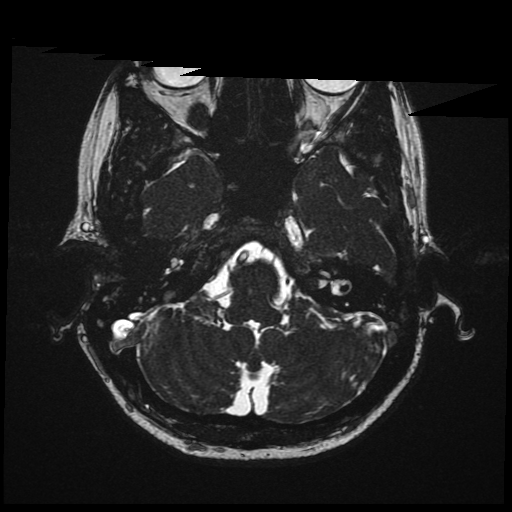
Axial MRI of the internal auditory canals at 1.5 T in a woman, from routine clinical care. The patient's right is on the left of the image.
Slice 31 of 64, heavily T2-weighted 3D FIESTA (0.5 mm spacing, numbered from below).
FINDINGS:
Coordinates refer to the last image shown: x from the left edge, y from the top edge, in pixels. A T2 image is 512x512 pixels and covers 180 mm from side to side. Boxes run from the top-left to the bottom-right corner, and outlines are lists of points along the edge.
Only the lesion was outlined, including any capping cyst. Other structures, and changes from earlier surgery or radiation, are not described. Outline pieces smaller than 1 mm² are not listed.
Vestibular schwannoma (acoustic neuroma) on the left, box {"left": 301, "top": 277, "right": 318, "bottom": 294}. Longest in-plane diameter 7.5 mm, perpendicular width 5.8 mm. It is darker than the cerebrospinal fluid.
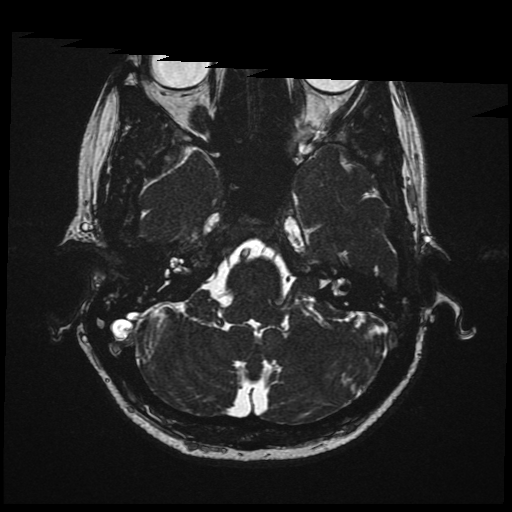
Slice 33 of 64.
Schwannoma, box {"left": 291, "top": 277, "right": 319, "bottom": 299}. Longest in-plane diameter 11 mm, perpendicular width 7.7 mm. It is darker than the cerebrospinal fluid.
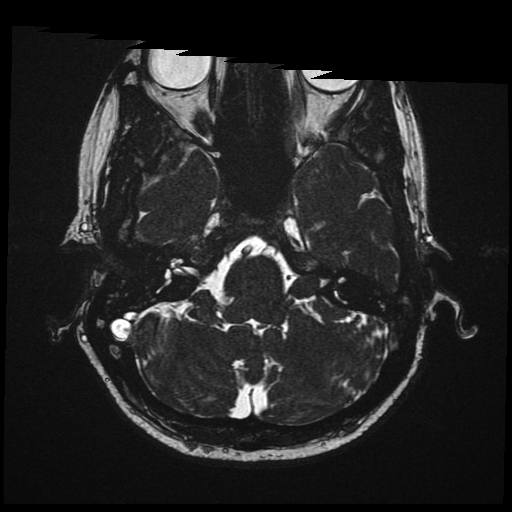
Slice 35 of 64.
Schwannoma, box {"left": 290, "top": 273, "right": 320, "bottom": 299}. Longest in-plane diameter 12 mm, perpendicular width 9 mm.
Summary:
These levels pass through the lower part of the tumor, which is 6.5 mm tall in all.